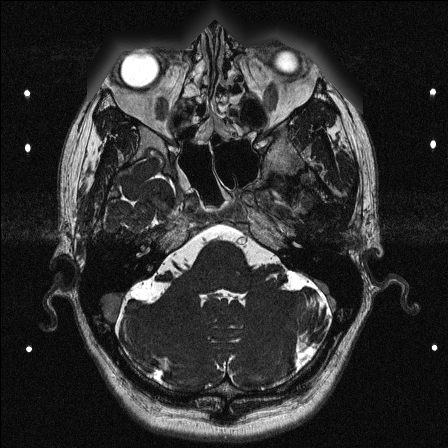
Axial MRI of the head at 1.5 T in a 58-year-old man, acquired for Gamma Knife radiosurgery planning. The patient's right is on the left of the image.
High-resolution T2-weighted (CISS) image, slice 31/80 from the bottom; slice spacing 1 mm.
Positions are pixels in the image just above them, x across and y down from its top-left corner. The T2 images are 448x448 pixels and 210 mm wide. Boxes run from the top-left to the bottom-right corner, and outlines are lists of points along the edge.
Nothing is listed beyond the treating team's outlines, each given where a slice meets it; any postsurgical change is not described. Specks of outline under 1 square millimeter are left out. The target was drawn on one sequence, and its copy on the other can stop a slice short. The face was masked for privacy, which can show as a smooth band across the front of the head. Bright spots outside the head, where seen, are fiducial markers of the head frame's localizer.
Cochlea on the right, box x1=140, y1=245, x2=150, y2=252.
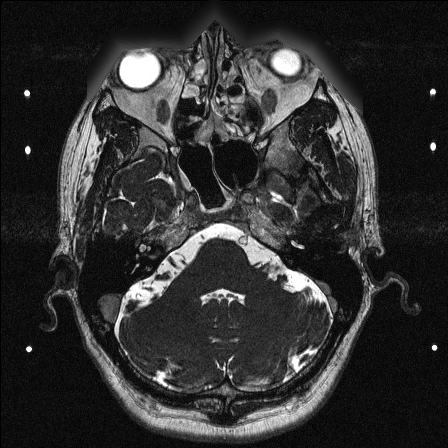
High-resolution T2-weighted (CISS), one slice higher (32/80).
There is a right-sided vestibular schwannoma (acoustic neuroma), box x1=152, y1=251, x2=161, y2=259. Longest in-plane diameter 5.6 mm, perpendicular width 3 mm.
Cochlea on the right, box x1=139, y1=244, x2=151, y2=252.
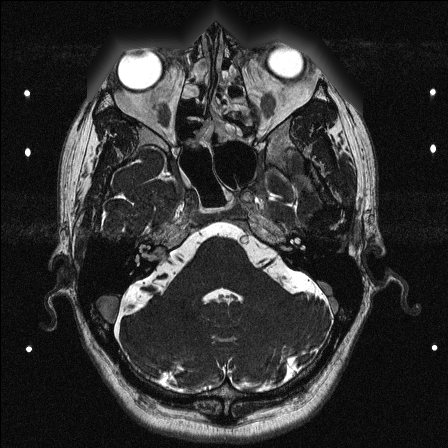
High-resolution T2-weighted (CISS), one slice higher (33/80).
Tumor: box x1=150, y1=247, x2=167, y2=262. Longest in-plane diameter 7.7 mm, perpendicular width 7.3 mm. It is darker than the cerebrospinal fluid.
Cochlea on the right, box x1=139, y1=244, x2=151, y2=253.
These levels pass through the lower part of a right vestibular schwannoma (acoustic neuroma) that spans 8 mm from bottom to top.
At its closest, the tumor reaches to within a millimeter of the cochlea.